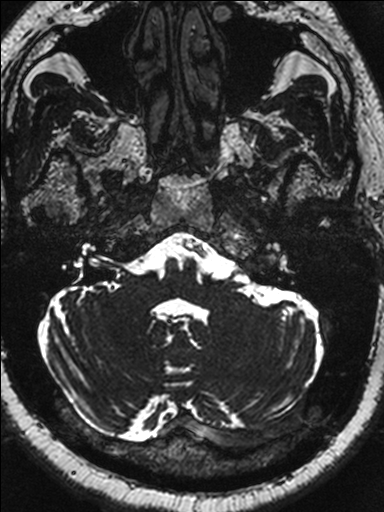
Routine MRI of the internal auditory meatuses and cerebellopontine angles, axial plane, 1.5 T, man. The patient's left is on the viewer's right.
Heavily T2-weighted 3D CISS, slice 29 of 64 (counted upward, 0.7 mm apart).
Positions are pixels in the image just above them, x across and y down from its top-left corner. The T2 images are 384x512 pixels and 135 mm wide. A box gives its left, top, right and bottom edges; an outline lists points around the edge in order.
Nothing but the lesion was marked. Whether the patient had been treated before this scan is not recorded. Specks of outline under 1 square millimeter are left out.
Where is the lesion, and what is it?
On the patient's left side there is an acoustic neuroma (vestibular schwannoma): box (x1=243 y1=253 x2=277 y2=274). Longest in-plane diameter 13 mm, perpendicular width 6.5 mm. It is darker than the cerebrospinal fluid.
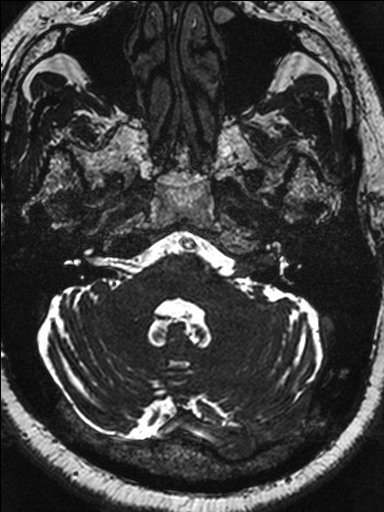
Slice 31 of 64.
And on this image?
Schwannoma, box (x1=235 y1=253 x2=279 y2=276). Longest in-plane diameter 16 mm, perpendicular width 7.8 mm. Compared with the bright fluid it appears gray.
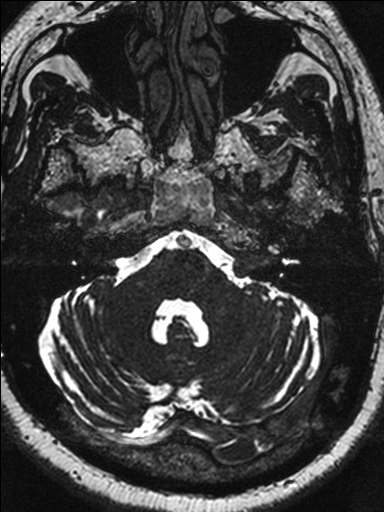
Slice 33 of 64.
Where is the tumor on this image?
Schwannoma, box (x1=233 y1=254 x2=281 y2=278). Longest in-plane diameter 18 mm, perpendicular width 8 mm. Its signal is lower than that of CSF on this sequence.
These levels pass through the lower part of the tumor, which is 9.1 mm tall in all.